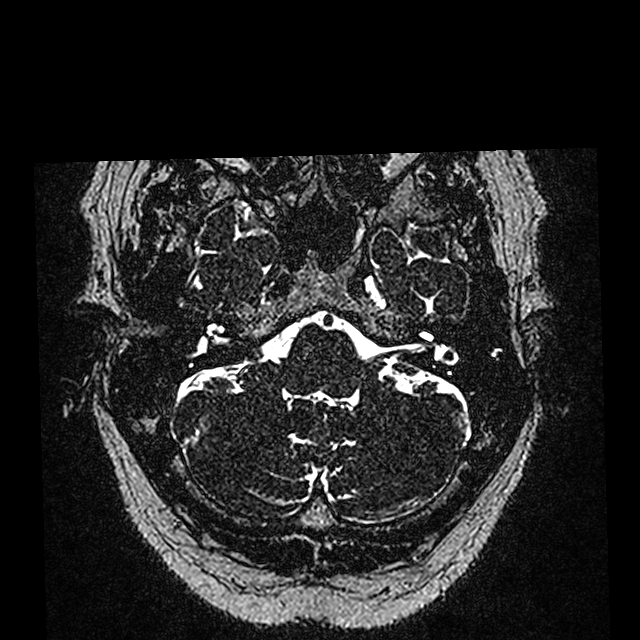
Routine clinical MRI of the inner ear region (axial, 1.5 T), man; right side of the patient on the left. The plane is angled, so extents across slices are measured along the stack.
Slice 35 of 72, heavily T2-weighted (0.6 mm spacing, numbered from below).
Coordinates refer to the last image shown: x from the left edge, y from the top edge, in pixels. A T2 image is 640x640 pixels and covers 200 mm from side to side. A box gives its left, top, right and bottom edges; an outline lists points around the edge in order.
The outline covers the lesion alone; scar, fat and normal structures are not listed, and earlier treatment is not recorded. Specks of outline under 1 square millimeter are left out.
On the patient's right side there is a vestibular schwannoma: outline (228 340), (227 348), (232 348), (235 351), (246 355), (248 359), (250 359), (251 362), (253 363), (261 363), (263 359), (263 350), (255 349), (247 345), (246 343), (237 340). Longest in-plane diameter 12 mm, perpendicular width 5.9 mm. Compared with the bright fluid it appears gray.
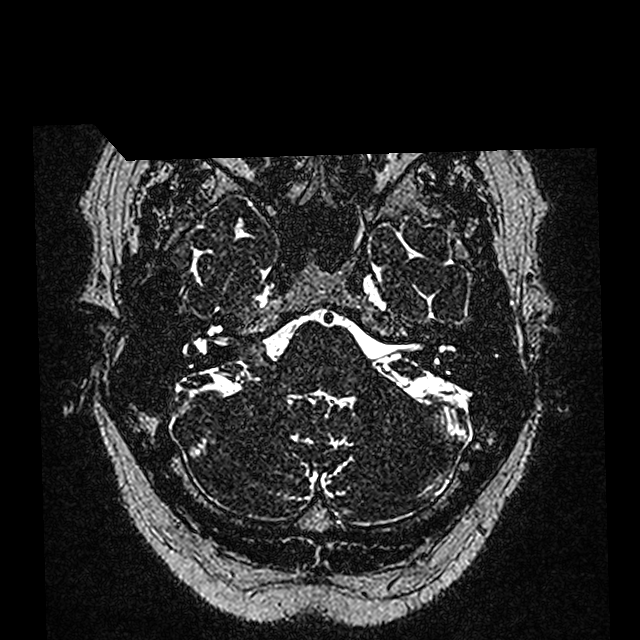
1.2 mm higher: slice 37/72.
The tumor on this image: outline (228 340), (229 346), (248 369), (252 369), (258 373), (265 373), (268 370), (273 369), (274 364), (270 355), (266 353), (266 348), (249 348), (241 344), (239 340). Longest in-plane diameter 17 mm, perpendicular width 8.5 mm.
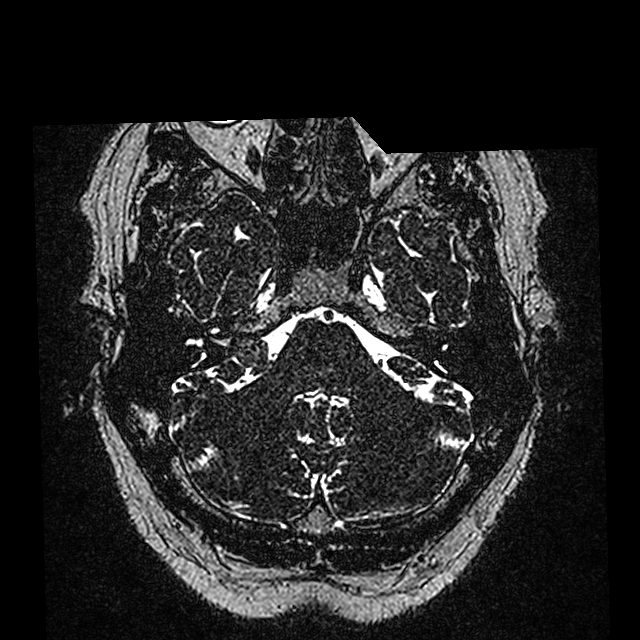
1.2 mm higher: slice 39/72.
The tumor on this image: outline (231 340), (231 348), (234 355), (238 357), (239 361), (241 361), (244 366), (249 367), (251 371), (256 373), (266 372), (267 366), (269 364), (269 344), (267 344), (266 341), (259 339). Longest in-plane diameter 15 mm, perpendicular width 10 mm.
These levels pass through the lower part of the tumor, which is 9.6 mm tall in all.